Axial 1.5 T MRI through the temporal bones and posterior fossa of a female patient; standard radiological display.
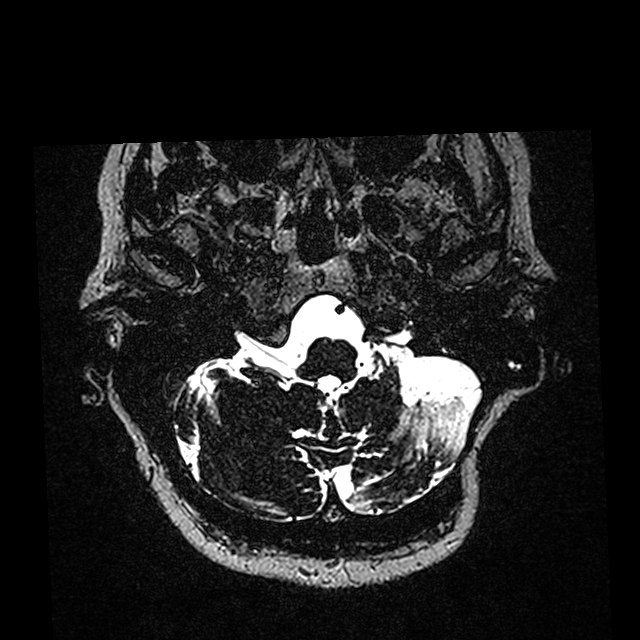
Heavily T2-weighted image, slice 42/80 from the bottom; slice spacing 0.6 mm.
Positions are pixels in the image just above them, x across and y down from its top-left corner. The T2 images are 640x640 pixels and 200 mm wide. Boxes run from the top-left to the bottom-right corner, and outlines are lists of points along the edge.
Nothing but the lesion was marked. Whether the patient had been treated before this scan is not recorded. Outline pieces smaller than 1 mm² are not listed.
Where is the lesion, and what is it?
On the patient's left side there is a vestibular schwannoma (acoustic neuroma): box (x1=364 y1=330 x2=383 y2=345). Longest in-plane diameter 6.8 mm, perpendicular width 4.5 mm.
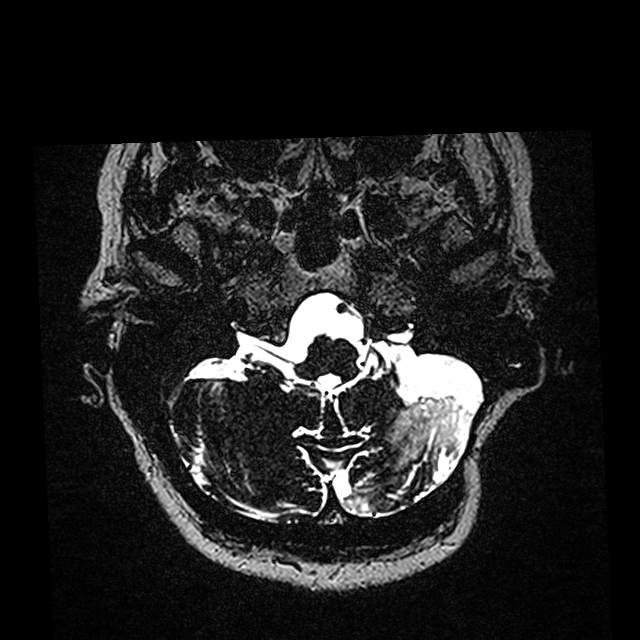
1.2 mm higher: slice 44/80.
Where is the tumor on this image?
Tumor: box (x1=371 y1=329 x2=386 y2=341). Longest in-plane diameter 5.6 mm, perpendicular width 3.7 mm.
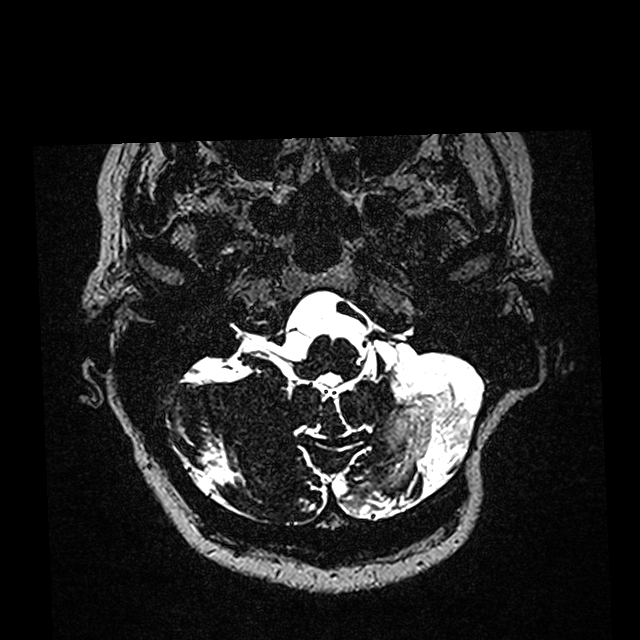
1.2 mm higher: slice 46/80.
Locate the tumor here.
Tumor: outline (366,340), (368,340), (371,343), (371,345), (375,345), (375,342), (377,340), (380,340), (383,342), (389,342), (390,339), (392,338), (392,335), (388,331), (383,331), (380,328), (373,328), (371,333), (366,336). Longest in-plane diameter 8.2 mm, perpendicular width 5.3 mm.
These levels pass through the lower part of a left vestibular schwannoma (acoustic neuroma) that spans 22 mm from bottom to top.